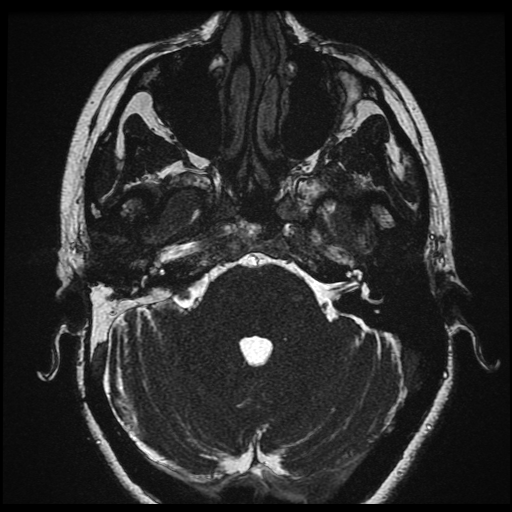
Axial 1.5 T MRI through the temporal bones and posterior fossa of a woman; standard radiological display.
Heavily T2-weighted 3D FIESTA, slice 44 of 84 (counted upward, 0.5 mm apart).
FINDINGS:
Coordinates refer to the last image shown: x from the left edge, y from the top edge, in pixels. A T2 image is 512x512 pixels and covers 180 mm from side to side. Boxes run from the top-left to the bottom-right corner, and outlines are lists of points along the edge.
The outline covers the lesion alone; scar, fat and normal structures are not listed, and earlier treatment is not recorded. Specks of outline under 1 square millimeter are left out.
Vestibular schwannoma (acoustic neuroma) on the right, box [173, 284, 190, 300]. It measures 6.4 x 5.4 mm on this slice (longest diameter and the width at right angles to it).
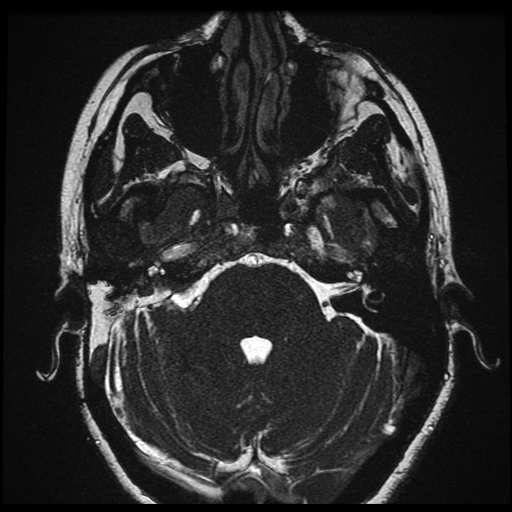
1 mm higher: slice 46/84.
Tumor: outline (140, 292), (142, 294), (152, 294), (155, 285), (163, 285), (165, 288), (177, 292), (188, 289), (190, 284), (188, 282), (176, 283), (170, 279), (156, 276). It measures 18 x 6.7 mm on this slice (longest diameter and the width at right angles to it). It is darker than the cerebrospinal fluid.
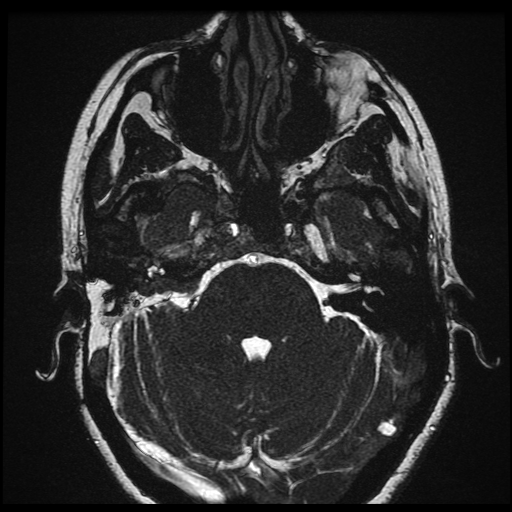
1 mm higher: slice 48/84.
Tumor: box [138, 278, 200, 295]. It measures 22 x 7 mm on this slice (longest diameter and the width at right angles to it). Its signal is lower than that of CSF on this sequence.
Impression:
These levels pass through the middle part of a right vestibular schwannoma (acoustic neuroma) that spans 20 mm from bottom to top.